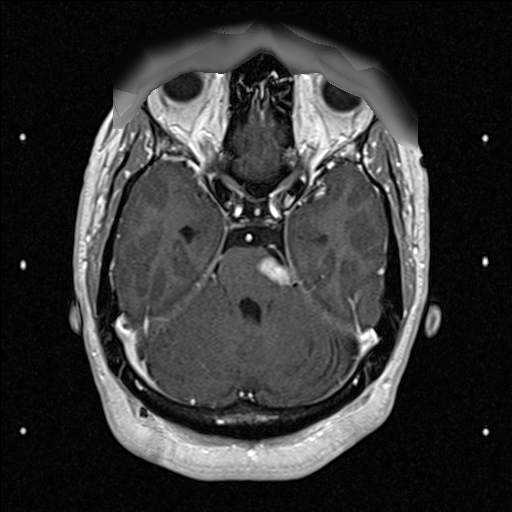
25-year-old female patient. Axial 1.5 T MRI through the skull base and posterior fossa, done to plan Gamma Knife treatment; right side of the patient on the left.
Post-gadolinium T1-weighted, slice 47 of 120 (counted upward, 1.5 mm apart).
FINDINGS:
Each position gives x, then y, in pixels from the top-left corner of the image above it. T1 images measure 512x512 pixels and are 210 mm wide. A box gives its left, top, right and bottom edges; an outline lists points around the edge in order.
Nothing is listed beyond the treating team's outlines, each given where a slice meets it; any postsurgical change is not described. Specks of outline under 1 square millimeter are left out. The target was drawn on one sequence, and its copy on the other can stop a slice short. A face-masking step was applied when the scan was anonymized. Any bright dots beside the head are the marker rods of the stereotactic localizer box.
Left vestibular schwannoma: box {"left": 257, "top": 257, "right": 290, "bottom": 286}. It measures 16 x 8.1 mm on this slice (longest diameter and the width at right angles to it). Enhancement is strong and mostly uniform.
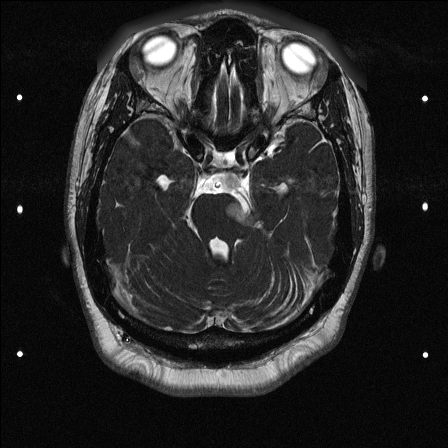
Thin-slice T2-weighted CISS image at about the same level (slice 26 of 80).
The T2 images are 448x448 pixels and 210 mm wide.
The tumor on this image: box {"left": 227, "top": 203, "right": 252, "bottom": 226}. It measures 14 x 7.2 mm on this slice (longest diameter and the width at right angles to it). Compared with the bright fluid it appears gray.
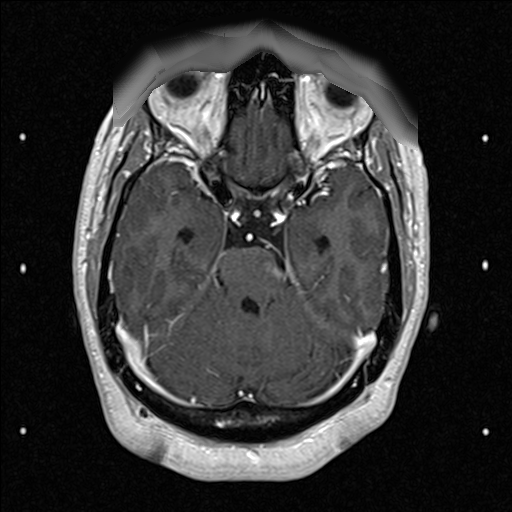
Next slice up, post-gadolinium T1-weighted (48 of 120).
The tumor on this image: box {"left": 272, "top": 267, "right": 282, "bottom": 279}. It measures 5.2 x 3.8 mm on this slice (longest diameter and the width at right angles to it). The lesion enhances. The tumor's outline ends on this slice.
Impression:
These levels pass through the upper part of a left vestibular schwannoma that spans 24 mm from bottom to top.